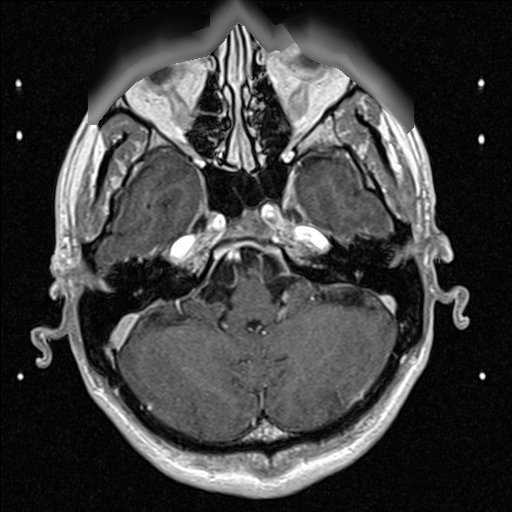
55-year-old male patient. Axial 1.5 T MRI through the skull base and posterior fossa, done to plan Gamma Knife treatment; right side of the patient on the left.
Slice 42 of 120, contrast-enhanced T1-weighted 3D gradient-echo (1.5 mm spacing, numbered from below).
FINDINGS:
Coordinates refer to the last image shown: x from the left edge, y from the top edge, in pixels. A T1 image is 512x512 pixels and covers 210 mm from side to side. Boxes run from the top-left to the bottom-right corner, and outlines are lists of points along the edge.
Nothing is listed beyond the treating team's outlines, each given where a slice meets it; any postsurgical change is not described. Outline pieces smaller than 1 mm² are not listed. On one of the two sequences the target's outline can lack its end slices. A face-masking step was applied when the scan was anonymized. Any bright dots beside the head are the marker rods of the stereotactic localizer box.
There is a right-sided acoustic neuroma (vestibular schwannoma), box [192, 289, 199, 296]. On this slice it is 3.1 mm along its longest axis and 2.7 mm across. This slice clips the lower edge of the tumor.
Right cochlea: box [152, 268, 158, 274].
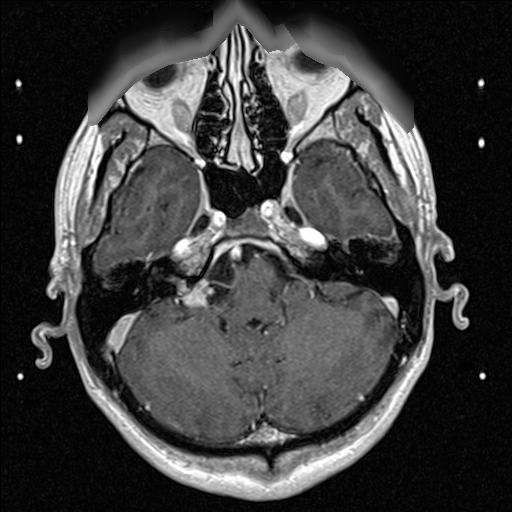
Slice 43 of 120, contrast-enhanced T1-weighted 3D gradient-echo.
The tumor on this image: box [177, 279, 214, 307]. On this slice it is 15 mm along its longest axis and 12 mm across. It is bright after contrast.
Right cochlea: 2 parts, box [150, 266, 159, 275]; box [159, 267, 163, 273].
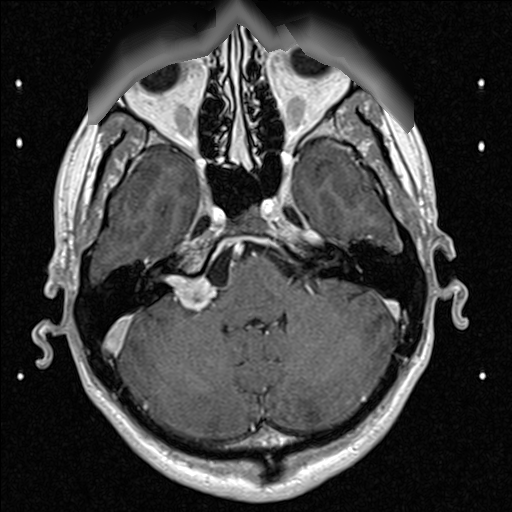
Slice 44 of 120, contrast-enhanced T1-weighted 3D gradient-echo.
The tumor on this image: box [165, 275, 216, 310]. On this slice it is 22 mm along its longest axis and 14 mm across.
Right cochlea: box [150, 266, 163, 275].
Impression:
Right acoustic neuroma (vestibular schwannoma), 22 x 14 mm at its widest on T1, 16 mm craniocaudally; volume 2.1 cm³.
The shortest distance from the tumor to the cochlea, over all slices, is 3.7 mm.